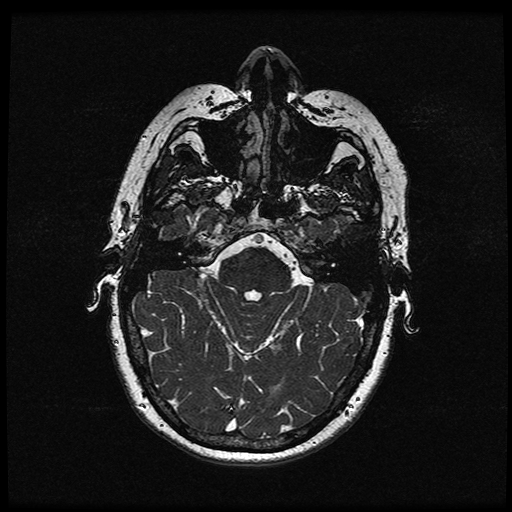
Routine MRI of the internal auditory meatuses and cerebellopontine angles, axial plane, 1.5 T, woman. The patient's left is on the viewer's right.
Heavily T2-weighted 3D FIESTA, slice 28 of 36 (counted upward, 0.8 mm apart).
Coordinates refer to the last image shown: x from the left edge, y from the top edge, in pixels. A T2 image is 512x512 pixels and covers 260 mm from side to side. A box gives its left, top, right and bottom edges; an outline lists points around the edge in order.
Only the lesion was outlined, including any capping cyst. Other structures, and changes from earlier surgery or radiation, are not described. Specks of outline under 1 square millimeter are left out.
Left vestibular schwannoma: box (x1=307 y1=260 x2=326 y2=267). It measures 9.7 x 3.9 mm on this slice (longest diameter and the width at right angles to it).
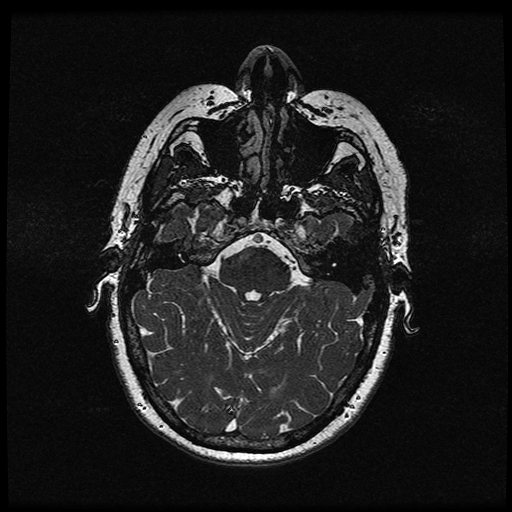
Slice 29 of 36.
Schwannoma, box (x1=313 y1=261 x2=323 y2=266). It measures 5.2 x 3 mm on this slice (longest diameter and the width at right angles to it). The tumor's outline ends on this slice.
These levels pass through the upper part of the tumor, which is 6.4 mm tall in all.